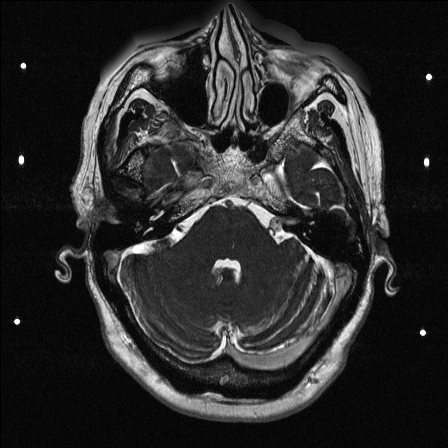
Stereotactic planning MRI (1.5 T), axial, 70-year-old woman. Standard radiological display.
Slice 38 of 80, thin-slice T2-weighted CISS (1.5 mm spacing, numbered from below).
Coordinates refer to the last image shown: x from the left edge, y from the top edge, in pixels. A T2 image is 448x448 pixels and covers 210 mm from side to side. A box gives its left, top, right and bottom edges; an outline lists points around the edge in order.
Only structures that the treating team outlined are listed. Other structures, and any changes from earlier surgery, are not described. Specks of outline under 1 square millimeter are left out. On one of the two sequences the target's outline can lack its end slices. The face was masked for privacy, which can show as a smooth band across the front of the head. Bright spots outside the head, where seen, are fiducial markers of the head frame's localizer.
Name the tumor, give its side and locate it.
There is a left-sided vestibular schwannoma (acoustic neuroma), outline (288,224), (286,228), (282,230), (277,230), (276,231), (270,225), (272,220), (274,218), (280,217), (286,219), (286,221). On this slice it is 8.6 mm along its longest axis and 6.7 mm across. Its signal is lower than that of CSF on this sequence.
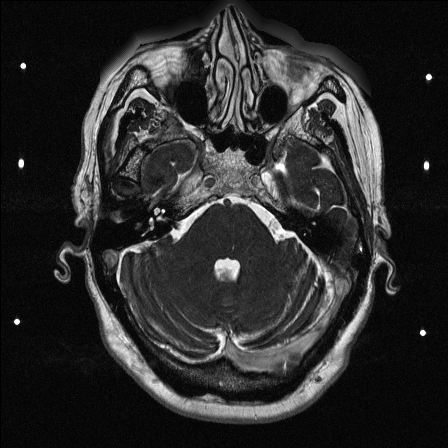
Thin-slice T2-weighted CISS, one slice higher (39/80).
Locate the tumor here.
The tumor on this image: box (x1=273 y1=220 x2=281 y2=229). On this slice it is 4.5 mm along its longest axis and 3.9 mm across.
These levels pass through the upper part of the tumor, which is 9 mm tall in all.